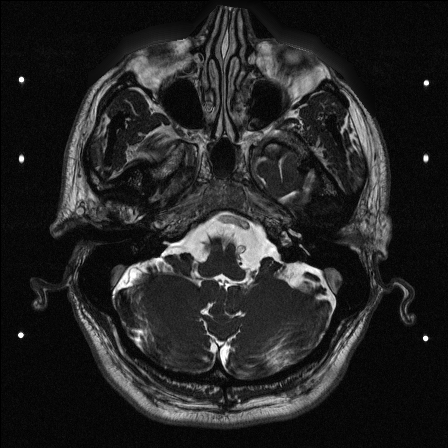
Axial MRI of the head at 1.5 T in a 52-year-old man, acquired for Gamma Knife radiosurgery planning. The patient's right is on the left of the image.
High-resolution T2-weighted (CISS) image, slice 37/80 from the bottom; slice spacing 1.5 mm.
Findings:
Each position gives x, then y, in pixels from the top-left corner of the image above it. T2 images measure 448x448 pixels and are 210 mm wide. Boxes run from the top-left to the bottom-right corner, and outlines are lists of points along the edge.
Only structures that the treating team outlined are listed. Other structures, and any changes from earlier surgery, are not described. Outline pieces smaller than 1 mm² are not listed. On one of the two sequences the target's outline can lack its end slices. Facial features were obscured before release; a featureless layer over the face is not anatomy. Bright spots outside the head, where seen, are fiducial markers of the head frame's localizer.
Cochlea on the left, box left=289, top=229, right=297, bottom=236.
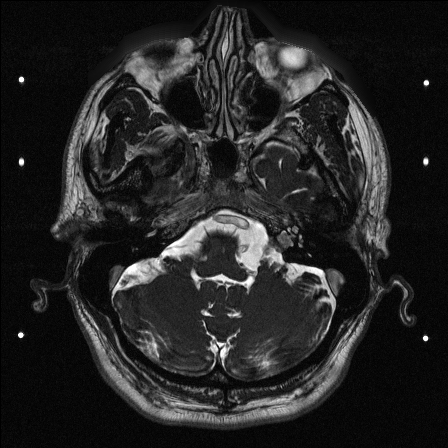
Next slice up, high-resolution T2-weighted (CISS) (38 of 80).
On the patient's left side there is a vestibular schwannoma: outline [292, 243], [287, 249], [280, 249], [275, 247], [274, 249], [271, 251], [269, 250], [267, 247], [267, 244], [271, 242], [272, 238], [279, 239], [280, 236], [284, 233], [289, 238]. It measures 12 x 7.3 mm on this slice (longest diameter and the width at right angles to it). It is darker than the cerebrospinal fluid.
Cochlea on the left, box left=287, top=226, right=298, bottom=233.
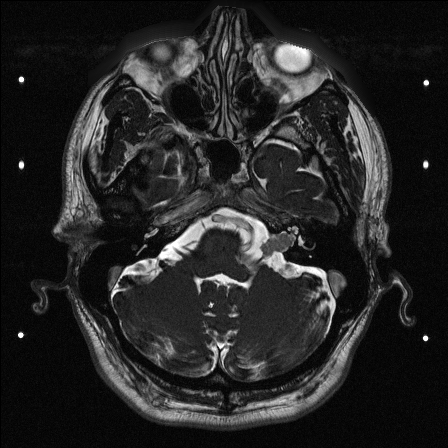
Next slice up, high-resolution T2-weighted (CISS) (39 of 80).
Schwannoma, outline [293, 238], [292, 245], [283, 251], [274, 251], [267, 256], [265, 256], [262, 250], [261, 247], [264, 243], [267, 243], [269, 239], [276, 237], [279, 234], [287, 235]. It measures 16 x 7.9 mm on this slice (longest diameter and the width at right angles to it). Its signal is lower than that of CSF on this sequence.
Cochlea on the left, box left=288, top=226, right=299, bottom=234.
Summary:
These levels pass through the lower part of the tumor, which is 14 mm tall in all.
The shortest distance from the tumor to the cochlea, over all slices, is 1.5 mm.